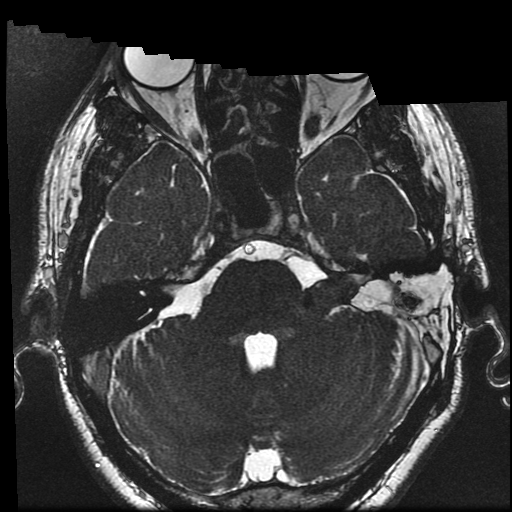
Routine clinical MRI of the inner ear region (axial, 1.5 T), man; right side of the patient on the left.
FIESTA, slice 36 of 64 (counted upward, 0.5 mm apart).
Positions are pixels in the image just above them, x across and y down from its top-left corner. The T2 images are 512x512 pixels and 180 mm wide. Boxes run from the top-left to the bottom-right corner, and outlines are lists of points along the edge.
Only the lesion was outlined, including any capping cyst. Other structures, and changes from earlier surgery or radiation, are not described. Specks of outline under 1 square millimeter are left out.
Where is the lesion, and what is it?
There is a left-sided vestibular schwannoma, outline (352, 276), (342, 272), (333, 272), (328, 278), (302, 293), (300, 306), (312, 320), (323, 318), (331, 306), (347, 304), (358, 292), (357, 282). Longest in-plane diameter 22 mm, perpendicular width 14 mm. It is darker than the cerebrospinal fluid.
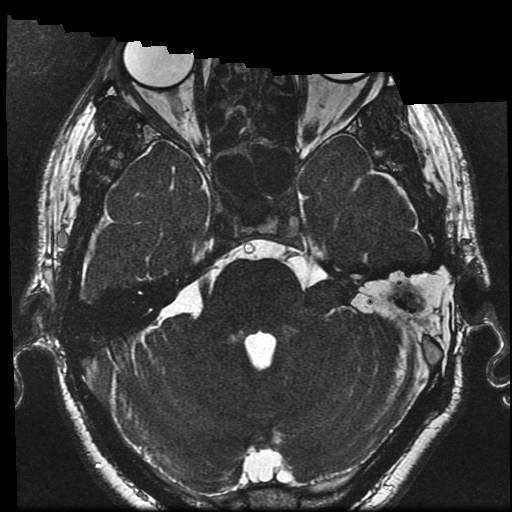
Slice 38 of 64, 1 mm higher.
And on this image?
The tumor on this image: outline (357, 288), (347, 280), (328, 279), (327, 281), (318, 282), (315, 285), (309, 286), (305, 290), (304, 307), (312, 314), (326, 314), (331, 308), (346, 305), (357, 293). Longest in-plane diameter 20 mm, perpendicular width 12 mm.
These levels pass through the middle part of the tumor, which is 16 mm tall in all.